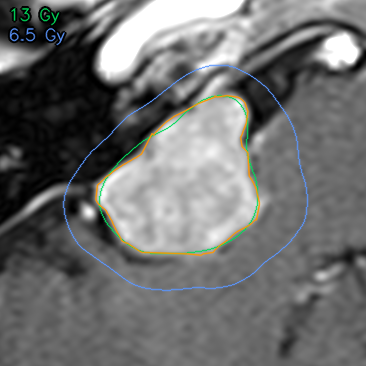
Gamma Knife treatment plan for a 64-year-old woman, shown on enlarged axial MRI (50 mm across). The patient's right is on the left of the image.
Lower level, contrast-enhanced T1-weighted 3D gradient-echo.
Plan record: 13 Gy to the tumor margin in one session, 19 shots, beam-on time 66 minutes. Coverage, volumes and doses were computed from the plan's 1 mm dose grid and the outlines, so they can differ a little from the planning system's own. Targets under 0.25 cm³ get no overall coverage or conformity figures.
A right acoustic neuroma (vestibular schwannoma) is outlined in orange. The prescription dose of 13 Gy is drawn in green and the 6.5 Gy isodose in blue. On this slice about 98% of the target is inside the prescription isodose.
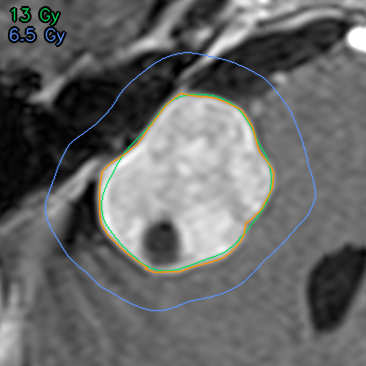
Contrast-enhanced T1-weighted 3D gradient-echo, largest cross-section of the target.
On this slice about 96% of the target is inside the prescription isodose.
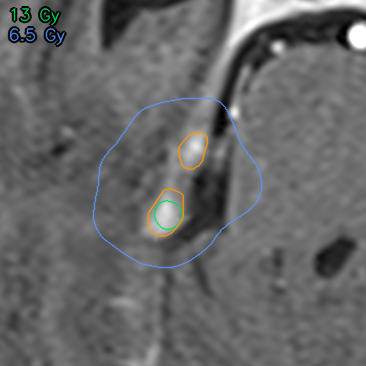
Upper level, contrast-enhanced T1-weighted 3D gradient-echo.
The prescription line covers about 32% of the target on this slice.
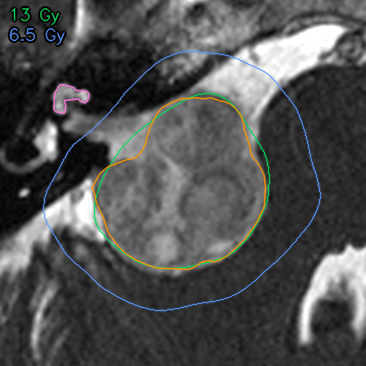
Cochlear level, high-resolution T2-weighted (CISS).
Pink: the right cochlea. Here practically all of the target lies within the prescription isodose. The cochlea lies outside the 6.5 Gy line on this slice.
Target 6.0 cm³; prescription isodose volume 6.0 cm³; coverage ~96%; selectivity ~0.95; Paddick conformity index ~0.91; gradient index ~2.6; maximum dose ~29 Gy (prescription at the 45% isodose).
Over all its slices, the cochlea receives a mean dose of about 3.5 Gy and a maximum of about 4.4 Gy.